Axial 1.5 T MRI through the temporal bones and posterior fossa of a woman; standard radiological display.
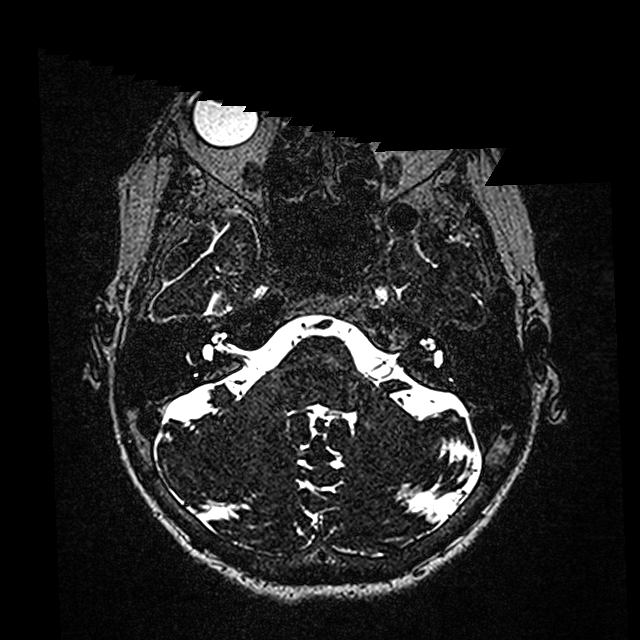
T2-weighted 3D SPACE, slice 36 of 72 (counted upward, 0.6 mm apart).
FINDINGS:
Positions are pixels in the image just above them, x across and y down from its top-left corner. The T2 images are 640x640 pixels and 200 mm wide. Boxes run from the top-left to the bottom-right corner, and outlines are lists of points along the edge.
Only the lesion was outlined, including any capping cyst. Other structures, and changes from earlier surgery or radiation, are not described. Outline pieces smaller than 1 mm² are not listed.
There is a left-sided vestibular schwannoma (acoustic neuroma), outline [428, 352], [424, 348], [405, 350], [399, 356], [398, 364], [399, 364], [399, 366], [407, 366], [407, 365], [411, 365], [413, 363], [419, 362], [421, 360], [425, 360], [428, 358]. On this slice it is 10 mm along its longest axis and 5.2 mm across. Compared with the bright fluid it appears gray.
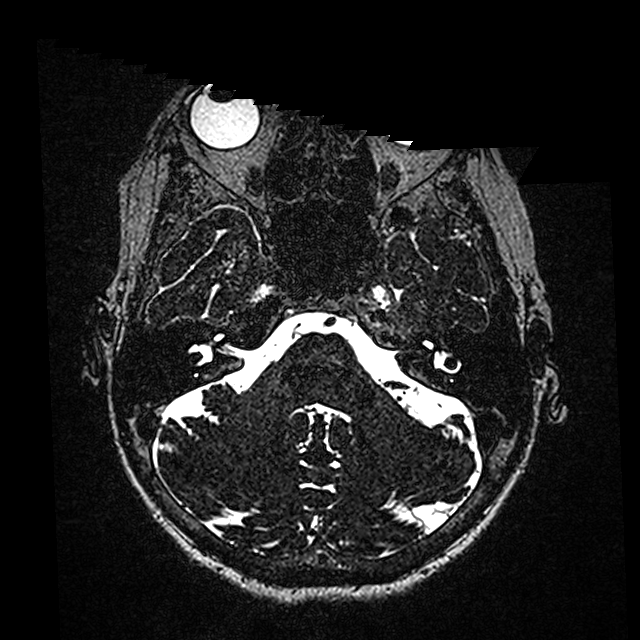
1.2 mm higher: slice 38/72.
Tumor: outline [396, 356], [396, 360], [403, 361], [403, 362], [405, 362], [405, 364], [414, 363], [418, 360], [431, 360], [431, 355], [430, 354], [422, 352], [422, 351], [416, 351], [413, 349], [406, 350], [405, 352]. On this slice it is 11 mm along its longest axis and 4.6 mm across.
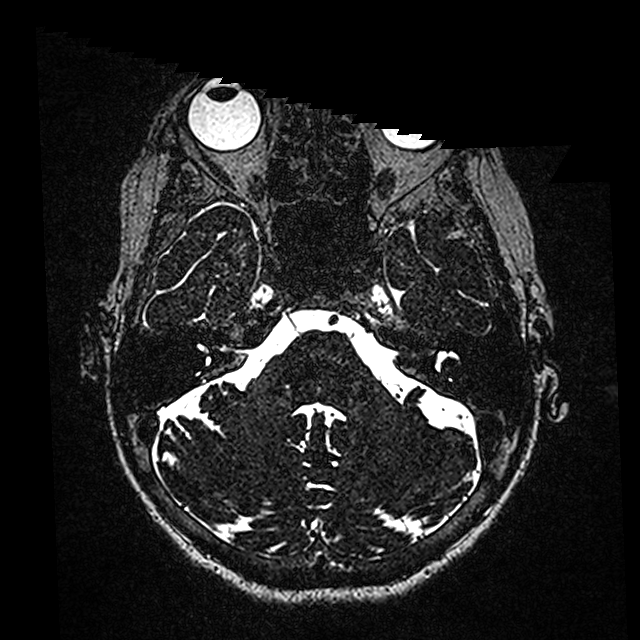
1.2 mm higher: slice 40/72.
Tumor: box left=397, top=349, right=431, bottom=360. On this slice it is 11 mm along its longest axis and 4 mm across. The tumor's outline ends on this slice.
IMPRESSION:
These levels pass through most of the tumor, which is 3.6 mm tall in all.